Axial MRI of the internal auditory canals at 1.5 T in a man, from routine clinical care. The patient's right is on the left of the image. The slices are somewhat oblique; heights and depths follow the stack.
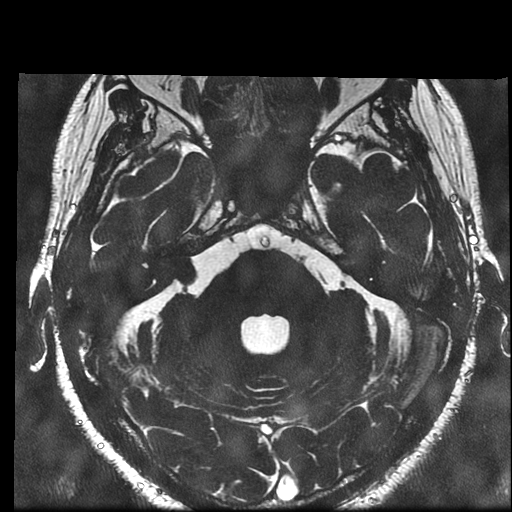
FIESTA image, slice 32/56 from the bottom; slice spacing 0.5 mm.
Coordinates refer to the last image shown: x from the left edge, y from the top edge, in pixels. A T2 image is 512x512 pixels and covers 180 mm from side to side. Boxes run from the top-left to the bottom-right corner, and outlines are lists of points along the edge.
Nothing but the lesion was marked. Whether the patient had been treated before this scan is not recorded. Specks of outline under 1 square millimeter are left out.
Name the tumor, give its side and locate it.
Right vestibular schwannoma (acoustic neuroma): box x1=164, y1=257, x2=196, y2=285. Longest in-plane diameter 13 mm, perpendicular width 9.1 mm. Compared with the bright fluid it appears gray.
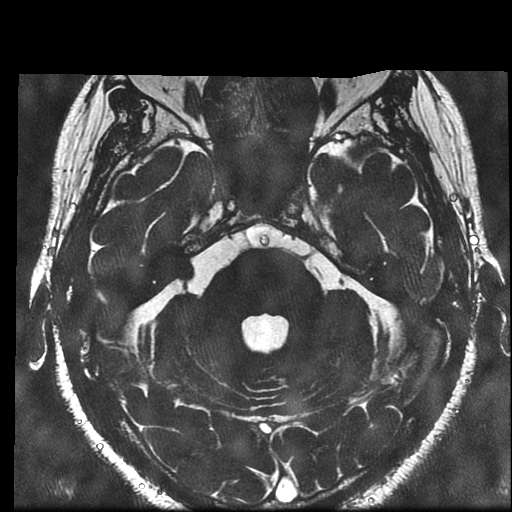
Slice 34 of 56.
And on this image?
Tumor: box x1=176, y1=261, x2=194, y2=279. Longest in-plane diameter 7.9 mm, perpendicular width 6.5 mm.
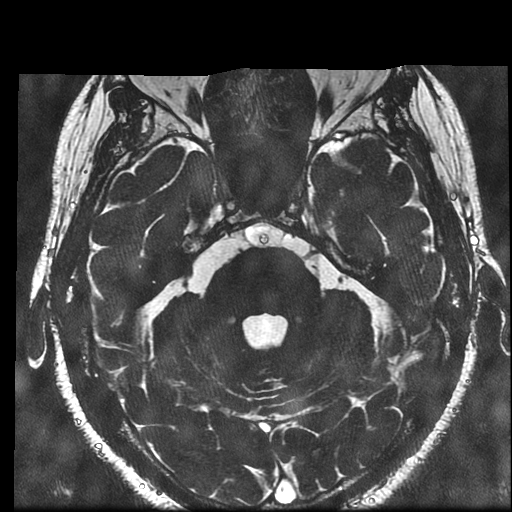
Slice 36 of 56.
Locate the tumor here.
Tumor: box x1=183, y1=266, x2=193, y2=277. Longest in-plane diameter 4.7 mm, perpendicular width 3.3 mm. The tumor's outline ends on this slice.
These levels pass through the upper part of the tumor, which is 8 mm tall in all.